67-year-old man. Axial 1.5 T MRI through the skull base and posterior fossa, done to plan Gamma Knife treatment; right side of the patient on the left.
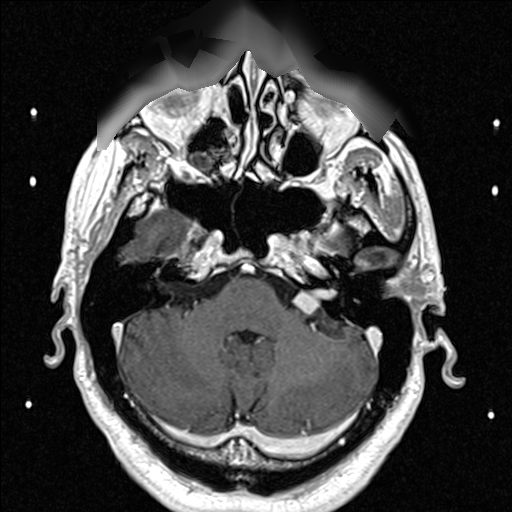
Contrast-enhanced T1-weighted image, slice 34/120 from the bottom; slice spacing 1.5 mm.
Findings:
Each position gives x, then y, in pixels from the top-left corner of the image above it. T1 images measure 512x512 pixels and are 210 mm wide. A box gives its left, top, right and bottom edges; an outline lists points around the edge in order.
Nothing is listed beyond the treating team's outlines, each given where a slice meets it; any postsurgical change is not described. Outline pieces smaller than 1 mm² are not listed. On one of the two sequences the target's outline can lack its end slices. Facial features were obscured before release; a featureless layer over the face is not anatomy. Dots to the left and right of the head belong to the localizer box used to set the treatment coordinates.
There is a left-sided vestibular schwannoma (acoustic neuroma), outline [292,302], [293,299], [302,291], [309,293], [316,289], [326,290], [331,289], [337,292], [336,295], [330,299], [319,299], [319,307], [310,315], [304,313]. On this slice it is 19 mm along its longest axis and 10 mm across. It enhances strongly and fairly evenly.
Cochlea on the left, box {"left": 331, "top": 282, "right": 339, "bottom": 289}.
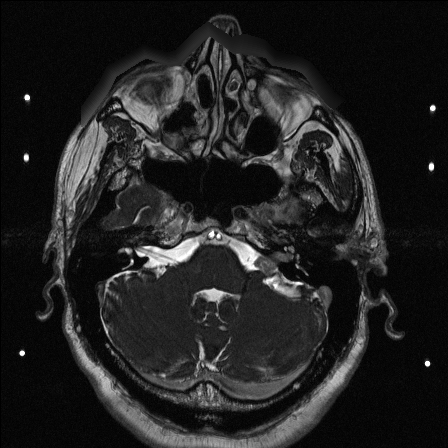
CISS image at about the same level (slice 25 of 80).
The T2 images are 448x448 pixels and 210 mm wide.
Schwannoma, outline [290,257], [289,259], [285,262], [276,262], [276,269], [268,275], [264,273], [254,264], [261,255], [267,256], [273,254], [285,254]. On this slice it is 17 mm along its longest axis and 9.9 mm across. It is darker than the cerebrospinal fluid.
Cochlea on the left, box {"left": 288, "top": 246, "right": 294, "bottom": 253}.
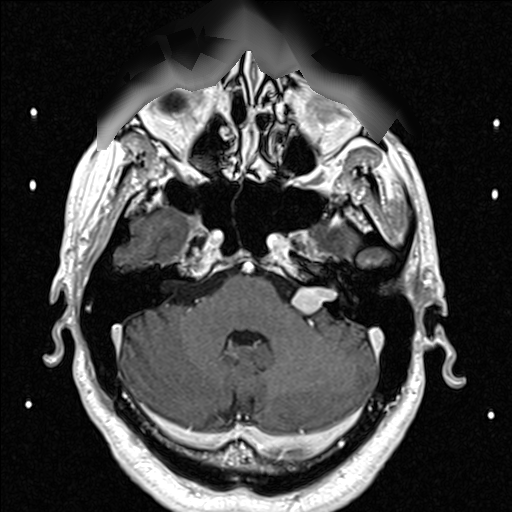
Next slice up, contrast-enhanced T1-weighted (35 of 120).
Schwannoma, outline [292,304], [292,299], [298,290], [303,287], [333,289], [337,293], [334,300], [323,302], [321,307], [311,314], [305,314]. On this slice it is 19 mm along its longest axis and 12 mm across.
Cochlea on the left, box {"left": 328, "top": 282, "right": 339, "bottom": 290}.
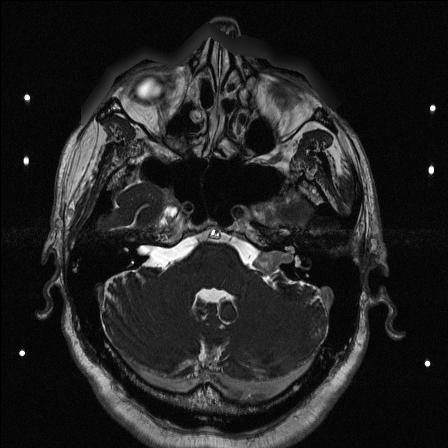
CISS image at about the same level (slice 26 of 80).
Schwannoma, outline [293,256], [290,262], [280,264], [279,268], [269,275], [264,274], [253,266], [255,260], [259,254], [263,252], [289,253]. On this slice it is 19 mm along its longest axis and 11 mm across. It is darker than the cerebrospinal fluid.
Cochlea on the left, box {"left": 285, "top": 246, "right": 295, "bottom": 254}.
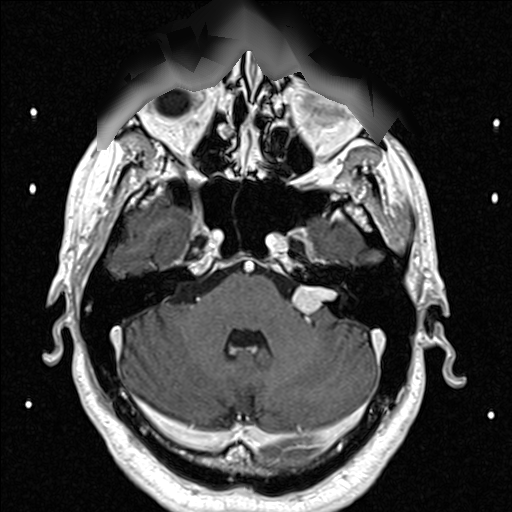
Next slice up, contrast-enhanced T1-weighted (36 of 120).
Schwannoma, outline [292,305], [292,297], [296,289], [300,285], [321,287], [333,290], [337,293], [334,299], [322,301], [320,308], [309,315], [306,315]. On this slice it is 19 mm along its longest axis and 13 mm across. It enhances strongly and fairly evenly.
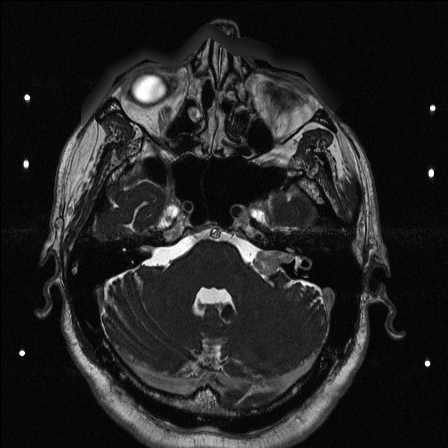
CISS image at about the same level (slice 27 of 80).
Schwannoma, outline [293,257], [290,262], [280,264], [277,269], [268,276], [265,275], [253,267], [253,260], [257,253], [261,250], [279,251], [289,254]. On this slice it is 19 mm along its longest axis and 12 mm across. Its signal is lower than that of CSF on this sequence.
Cochlea on the left, box {"left": 287, "top": 248, "right": 294, "bottom": 252}.
IMPRESSION:
Largest axial size 19 x 12 mm, craniocaudal extent 12 mm, volume 0.96 cm³ (from the T1 outlines on all slices).
Over all slices, the tumor's outline comes within 1 mm of the cochlea's.